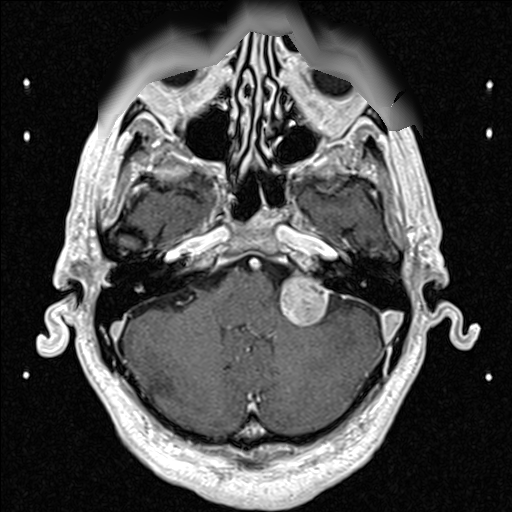
84-year-old male patient. Axial 1.5 T MRI through the skull base and posterior fossa, done to plan Gamma Knife treatment; right side of the patient on the left.
T1-weighted with contrast, slice 32 of 120 (counted upward, 1.5 mm apart).
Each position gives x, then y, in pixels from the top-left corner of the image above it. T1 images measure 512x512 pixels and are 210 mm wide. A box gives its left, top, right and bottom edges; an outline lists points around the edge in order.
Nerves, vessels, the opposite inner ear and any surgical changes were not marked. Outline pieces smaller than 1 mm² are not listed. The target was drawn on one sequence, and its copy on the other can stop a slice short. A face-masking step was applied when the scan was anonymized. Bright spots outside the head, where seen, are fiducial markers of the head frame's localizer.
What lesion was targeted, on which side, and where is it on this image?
Left vestibular schwannoma: box x1=280, y1=275, x2=329, y2=327. Longest in-plane diameter 21 mm, perpendicular width 20 mm. The lesion enhances.
This level passes through the lower part of the tumor, which is 30 mm tall in all.